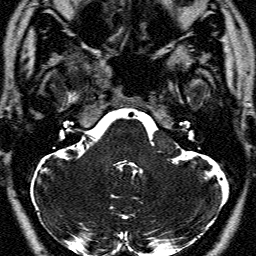
Routine MRI of the internal auditory meatuses and cerebellopontine angles, axial plane, 1 T, female patient. The patient's left is on the viewer's right.
T2-weighted, slice 11 of 30 (counted upward, 0.8 mm apart).
Findings:
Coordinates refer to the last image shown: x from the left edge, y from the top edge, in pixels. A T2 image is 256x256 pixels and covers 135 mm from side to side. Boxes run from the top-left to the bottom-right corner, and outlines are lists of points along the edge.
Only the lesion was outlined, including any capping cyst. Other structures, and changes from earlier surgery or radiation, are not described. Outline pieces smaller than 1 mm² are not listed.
There is a left-sided vestibular schwannoma (acoustic neuroma), outline [156, 131], [154, 134], [154, 147], [160, 153], [162, 153], [163, 156], [172, 156], [172, 155], [174, 155], [177, 152], [175, 140], [182, 137], [184, 135], [184, 133], [182, 133], [181, 131], [175, 131], [175, 132]. Longest in-plane diameter 17 mm, perpendicular width 15 mm. It is darker than the cerebrospinal fluid.
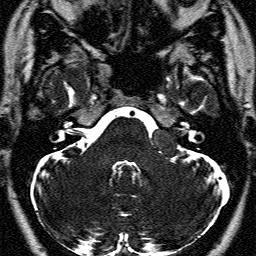
Slice 13 of 30.
Schwannoma, outline [177, 129], [154, 130], [152, 140], [154, 141], [156, 148], [161, 150], [161, 152], [163, 152], [163, 154], [166, 157], [174, 157], [177, 155], [177, 141], [183, 135], [182, 132], [178, 131]. Longest in-plane diameter 18 mm, perpendicular width 16 mm.
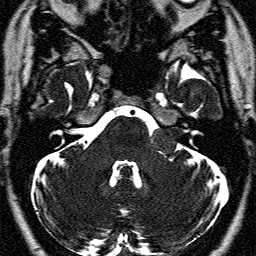
Slice 15 of 30.
Schwannoma, outline [181, 128], [169, 127], [168, 129], [156, 129], [152, 134], [152, 142], [153, 142], [154, 147], [165, 154], [171, 154], [172, 152], [174, 152], [178, 139], [183, 136], [183, 130]. Longest in-plane diameter 18 mm, perpendicular width 15 mm. Its signal is lower than that of CSF on this sequence.
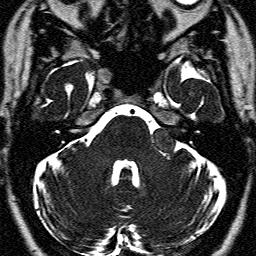
Slice 17 of 30.
Schwannoma, outline [158, 127], [157, 129], [154, 130], [154, 133], [153, 133], [154, 147], [157, 150], [159, 150], [161, 153], [172, 154], [173, 150], [176, 146], [175, 138], [179, 136], [180, 130], [178, 128], [161, 128], [161, 127]. Longest in-plane diameter 16 mm, perpendicular width 16 mm.
Summary:
These levels pass through the middle part of the tumor, which is 14 mm tall in all.